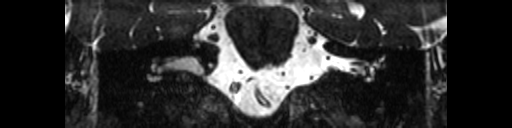
Coronal MRI of the internal auditory canals at 1.5 T in a male patient, from routine clinical care. The patient's right is on the left of the image. These are multiplanar reformats.
CISS, slice 22 of 75 (counted from the front, 0.4 mm apart).
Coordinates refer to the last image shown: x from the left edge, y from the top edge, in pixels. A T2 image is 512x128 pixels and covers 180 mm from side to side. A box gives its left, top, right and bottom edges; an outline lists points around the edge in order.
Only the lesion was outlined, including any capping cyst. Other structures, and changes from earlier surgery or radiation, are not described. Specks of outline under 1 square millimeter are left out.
On the patient's right side there is a vestibular schwannoma: box {"x1": 153, "y1": 39, "x2": 221, "y2": 78}. Longest in-plane diameter 25 mm, perpendicular width 14 mm. It is darker than the cerebrospinal fluid.
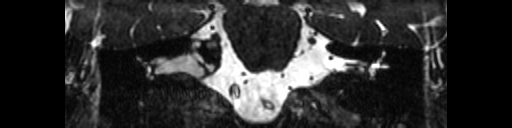
Slice 25 of 75, 1.2 mm further back.
The tumor on this image: box {"x1": 152, "y1": 39, "x2": 224, "y2": 80}. Longest in-plane diameter 26 mm, perpendicular width 15 mm.
These levels pass through the front part of a right vestibular schwannoma that spans 24 mm from front to back.